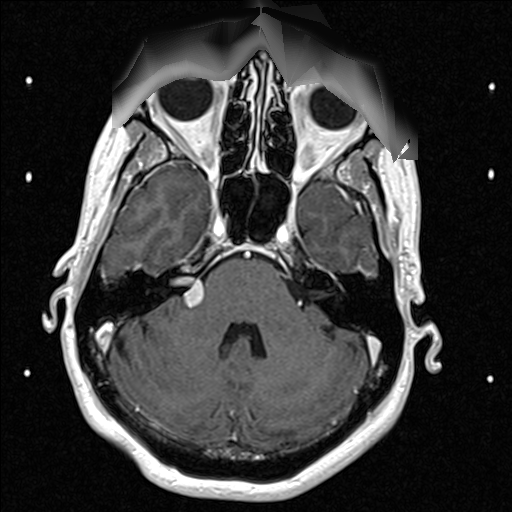
Axial MRI of the head at 1.5 T in a 51-year-old female patient, acquired for Gamma Knife radiosurgery planning. The patient's right is on the left of the image.
Slice 43 of 120, T1-weighted with contrast (1.5 mm spacing, numbered from below).
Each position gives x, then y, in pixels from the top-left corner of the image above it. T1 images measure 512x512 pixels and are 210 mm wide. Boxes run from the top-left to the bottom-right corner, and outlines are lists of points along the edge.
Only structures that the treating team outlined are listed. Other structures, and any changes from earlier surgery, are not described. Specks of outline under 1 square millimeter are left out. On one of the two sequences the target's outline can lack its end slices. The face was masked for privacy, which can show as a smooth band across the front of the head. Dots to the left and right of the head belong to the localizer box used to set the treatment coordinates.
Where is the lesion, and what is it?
Right acoustic neuroma (vestibular schwannoma): box left=175, top=277, right=204, bottom=306. On this slice it is 13 mm along its longest axis and 11 mm across. The lesion enhances.
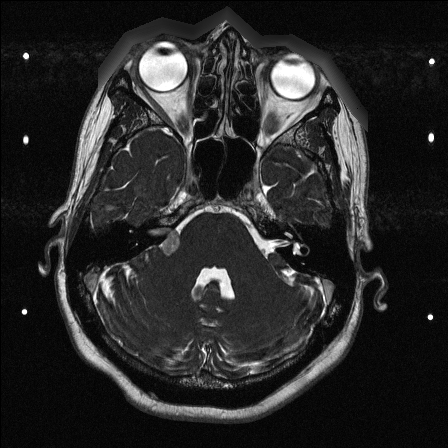
Nearly the same level, high-resolution T2-weighted (CISS), slice 30/80.
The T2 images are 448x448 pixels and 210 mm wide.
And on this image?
Tumor: box left=153, top=228, right=180, bottom=254. On this slice it is 14 mm along its longest axis and 11 mm across. It is darker than the cerebrospinal fluid.
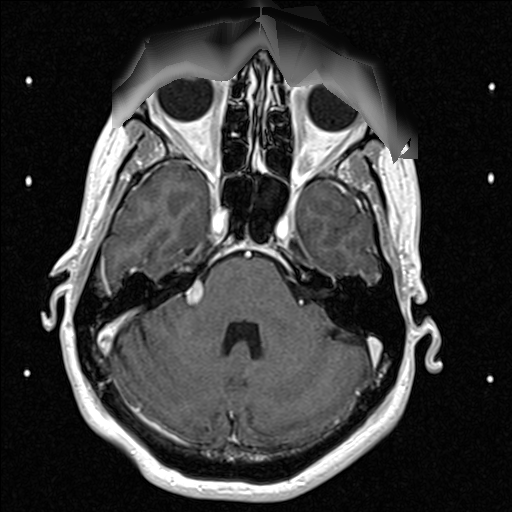
Next slice up, T1-weighted with contrast (44 of 120).
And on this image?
Tumor: box left=186, top=280, right=203, bottom=304. On this slice it is 10 mm along its longest axis and 6.6 mm across. The lesion enhances. The tumor's outline ends on this slice.
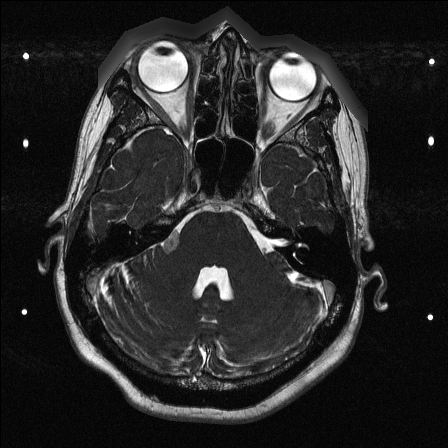
Nearly the same level, high-resolution T2-weighted (CISS), slice 31/80.
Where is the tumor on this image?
Tumor: box left=164, top=231, right=179, bottom=251. On this slice it is 9.8 mm along its longest axis and 6.6 mm across.
These levels pass through the upper part of the tumor, which is 9 mm tall in all.